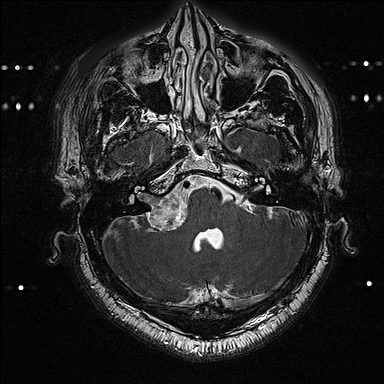
MRI through the posterior fossa, axial plane, 1.5 T. 51-year-old man; planning study for stereotactic radiosurgery. Anterior is up and the patient's left is on the viewer's right.
T2-weighted 3D turbo spin-echo, slice 19 of 40 (counted upward, 1.5 mm apart).
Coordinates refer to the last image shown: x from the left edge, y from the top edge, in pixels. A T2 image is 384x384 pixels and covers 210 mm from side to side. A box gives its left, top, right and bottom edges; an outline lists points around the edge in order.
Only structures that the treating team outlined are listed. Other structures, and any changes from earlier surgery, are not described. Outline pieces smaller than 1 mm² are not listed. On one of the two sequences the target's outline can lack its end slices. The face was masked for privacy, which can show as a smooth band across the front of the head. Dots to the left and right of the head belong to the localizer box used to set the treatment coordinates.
Right vestibular schwannoma: box x1=138, y1=193, x2=188, y2=231. Longest in-plane diameter 29 mm, perpendicular width 22 mm.
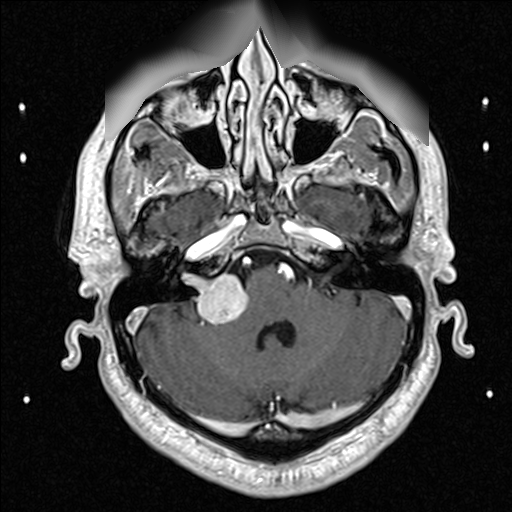
The matching contrast-enhanced T1-weighted slice (35 of 120).
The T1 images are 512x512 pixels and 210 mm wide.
The tumor on this image: box x1=182, y1=273, x2=248, y2=325. Longest in-plane diameter 29 mm, perpendicular width 22 mm. Enhancement is strong and mostly uniform.
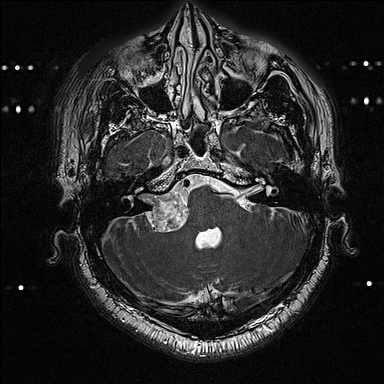
Slice 20 of 40, T2-weighted 3D turbo spin-echo.
The tumor on this image: box x1=139, y1=192, x2=189, y2=231. Longest in-plane diameter 29 mm, perpendicular width 22 mm.
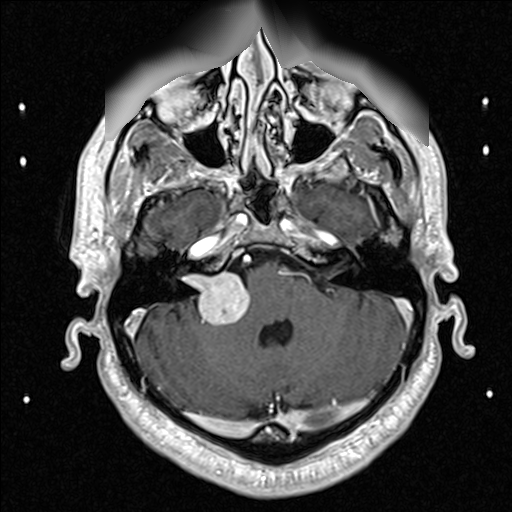
The matching contrast-enhanced T1-weighted slice (36 of 120).
The tumor on this image: box x1=181, y1=272, x2=250, y2=325. Longest in-plane diameter 30 mm, perpendicular width 22 mm.
The tumor is at its widest on T1 slice 36: 30 x 22 mm. Over all slices it is 24 mm tall, with a volume of 5.7 cm³.